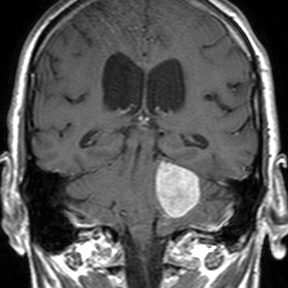
Routine MRI of the internal auditory meatuses and cerebellopontine angles, coronal plane, 1.5 T, male patient. The patient's left is on the viewer's right.
Slice 11 of 16, contrast-enhanced T1-weighted (3.3 mm spacing, numbered from anterior to posterior).
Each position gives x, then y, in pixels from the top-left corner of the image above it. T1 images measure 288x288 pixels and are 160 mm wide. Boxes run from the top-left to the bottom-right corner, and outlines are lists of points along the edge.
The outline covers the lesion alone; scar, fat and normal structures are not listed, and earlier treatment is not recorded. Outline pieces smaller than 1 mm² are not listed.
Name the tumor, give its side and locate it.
There is a left-sided vestibular schwannoma, box [153, 161, 202, 218]. It measures 33 x 28 mm on this slice (longest diameter and the width at right angles to it). Enhancement is strong and mostly uniform.
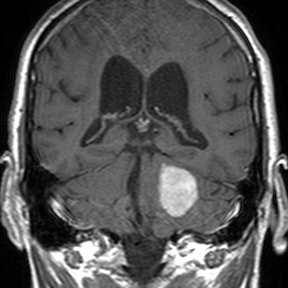
Slice 12 of 16, 3.3 mm further back.
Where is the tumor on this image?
Tumor: box [155, 164, 199, 217]. It measures 32 x 26 mm on this slice (longest diameter and the width at right angles to it). It is bright after contrast.
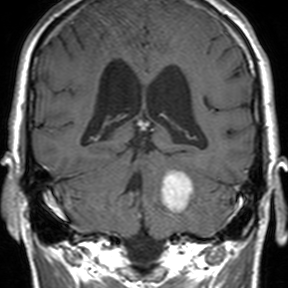
Slice 13 of 16, 3.3 mm further back.
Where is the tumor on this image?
Tumor: box [158, 169, 196, 212]. It measures 26 x 23 mm on this slice (longest diameter and the width at right angles to it).
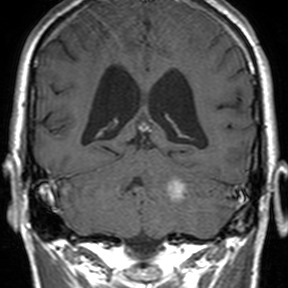
Slice 14 of 16, 3.3 mm further back.
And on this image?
Tumor: box [162, 180, 191, 200]. It measures 16 x 12 mm on this slice (longest diameter and the width at right angles to it). It enhances and is brighter than brain. This slice clips the back edge of the tumor.
These levels pass through the back part of the tumor, which measures 36 mm from front to back in all.